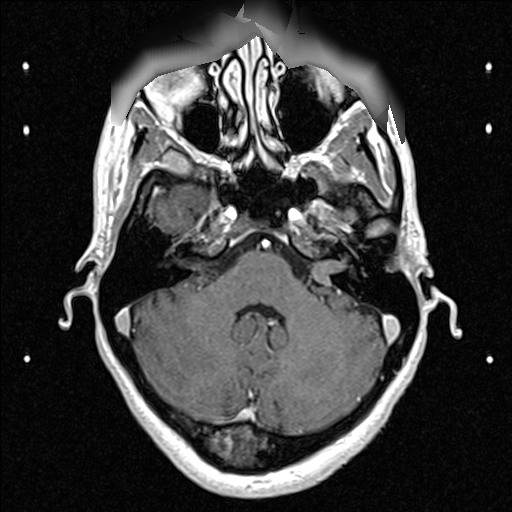
50-year-old female patient. Axial 1.5 T MRI through the skull base and posterior fossa, done to plan Gamma Knife treatment; right side of the patient on the left.
Contrast-enhanced T1-weighted 3D gradient-echo image, slice 35/120 from the bottom; slice spacing 1.5 mm.
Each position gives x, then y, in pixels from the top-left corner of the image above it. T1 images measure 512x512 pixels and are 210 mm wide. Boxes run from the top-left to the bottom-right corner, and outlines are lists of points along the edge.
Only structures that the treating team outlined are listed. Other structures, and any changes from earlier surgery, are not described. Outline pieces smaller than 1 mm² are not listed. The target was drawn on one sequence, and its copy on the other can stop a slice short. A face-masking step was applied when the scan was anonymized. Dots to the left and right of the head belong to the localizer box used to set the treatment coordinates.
There is a left-sided acoustic neuroma (vestibular schwannoma), outline (x=311, y=272), (x=311, y=269), (x=314, y=264), (x=328, y=260), (x=339, y=262), (x=346, y=266), (x=339, y=271), (x=328, y=275), (x=331, y=284), (x=329, y=285), (x=323, y=284), (x=315, y=280). It measures 14 x 10 mm on this slice (longest diameter and the width at right angles to it).
Cochlea on the left, 2 parts, box x1=343, y1=252, x2=351, y2=262; box x1=338, y1=253, x2=343, y2=258.
This level passes through the lower part of the tumor, which is 7.5 mm tall in all.
The shortest distance from the tumor to the cochlea, over all slices, is 1.3 mm.